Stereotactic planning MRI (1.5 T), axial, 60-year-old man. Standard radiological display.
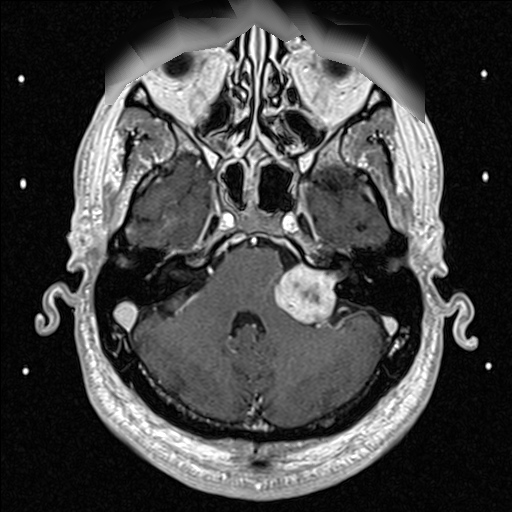
T1-weighted with contrast image, slice 32/120 from the bottom; slice spacing 1.5 mm.
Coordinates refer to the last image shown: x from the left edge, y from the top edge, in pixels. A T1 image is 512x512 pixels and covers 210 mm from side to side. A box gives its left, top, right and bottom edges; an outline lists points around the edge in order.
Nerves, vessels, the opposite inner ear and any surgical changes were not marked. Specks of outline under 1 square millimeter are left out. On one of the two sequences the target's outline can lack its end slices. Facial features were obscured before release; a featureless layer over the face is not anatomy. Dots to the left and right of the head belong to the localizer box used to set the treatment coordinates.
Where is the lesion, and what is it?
Vestibular schwannoma on the left, box (x1=275 y1=264 x2=337 y2=323). Longest in-plane diameter 27 mm, perpendicular width 25 mm. The lesion enhances.
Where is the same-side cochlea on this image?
Left cochlea: box (x1=340 y1=261 x2=352 y2=268).
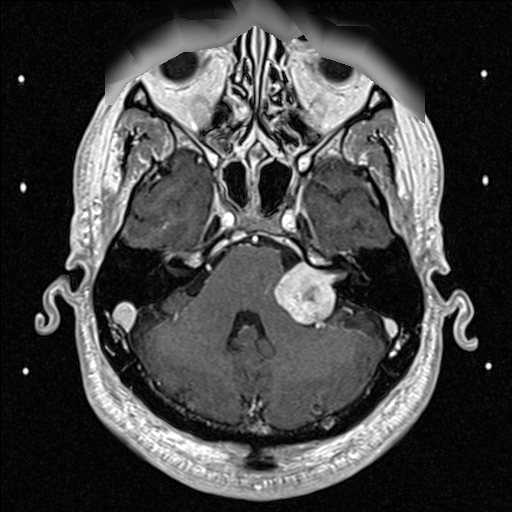
T1-weighted with contrast, one slice higher (33/120).
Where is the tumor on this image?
The tumor on this image: box (x1=274 y1=262 x2=338 y2=324). Longest in-plane diameter 28 mm, perpendicular width 25 mm. It is bright after contrast.
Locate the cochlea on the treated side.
Left cochlea: box (x1=342 y1=263 x2=350 y2=268).
Left vestibular schwannoma, 28 x 25 mm at its widest on T1, 27 mm craniocaudally; volume 6.8 cm³.
At their closest over all slices, the outlines of the tumor and the cochlea are 4.6 mm apart.